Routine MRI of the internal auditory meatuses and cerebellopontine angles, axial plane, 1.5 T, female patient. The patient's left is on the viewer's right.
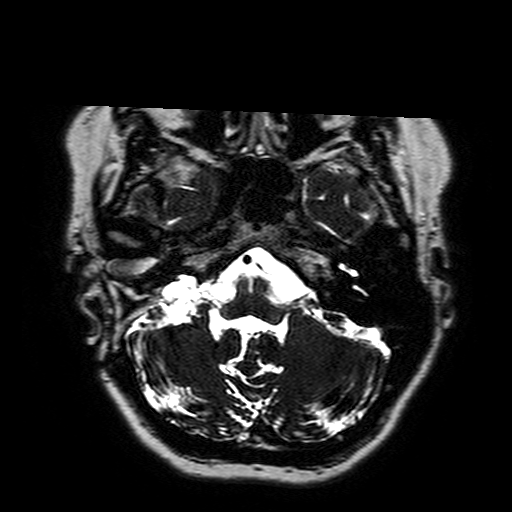
T2-weighted 3D DRIVE, slice 33 of 72 (counted upward, 0.6 mm apart).
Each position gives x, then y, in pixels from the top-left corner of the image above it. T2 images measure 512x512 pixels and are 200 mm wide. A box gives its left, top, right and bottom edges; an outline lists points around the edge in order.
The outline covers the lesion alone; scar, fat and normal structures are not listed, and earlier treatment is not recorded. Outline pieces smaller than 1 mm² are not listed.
There is a right-sided acoustic neuroma (vestibular schwannoma), box (x1=211 y1=275 x2=218 y2=278). On this slice it is 2.9 mm along its longest axis and 1.8 mm across. The tumor's outline begins on this slice and continues upward.
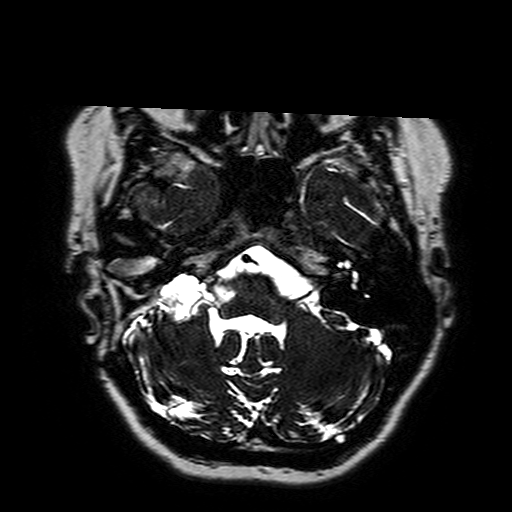
1.2 mm higher: slice 35/72.
Tumor: box (x1=209 y1=275 x2=219 y2=287). On this slice it is 5.6 mm along its longest axis and 3 mm across.
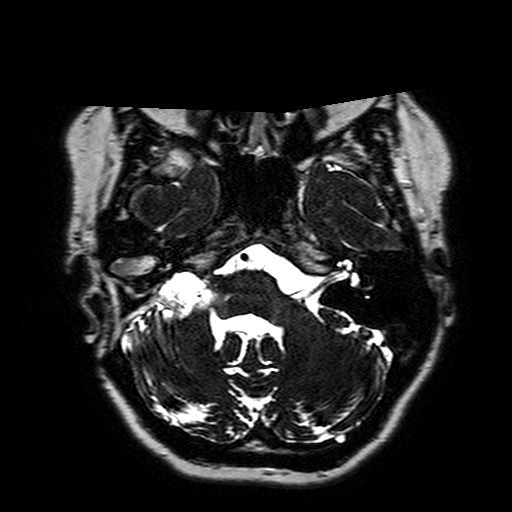
1.2 mm higher: slice 37/72.
Tumor: box (x1=209 y1=274 x2=221 y2=286). On this slice it is 5.8 mm along its longest axis and 4.5 mm across.
These levels pass through the lower part of the tumor, which is 7.2 mm tall in all.